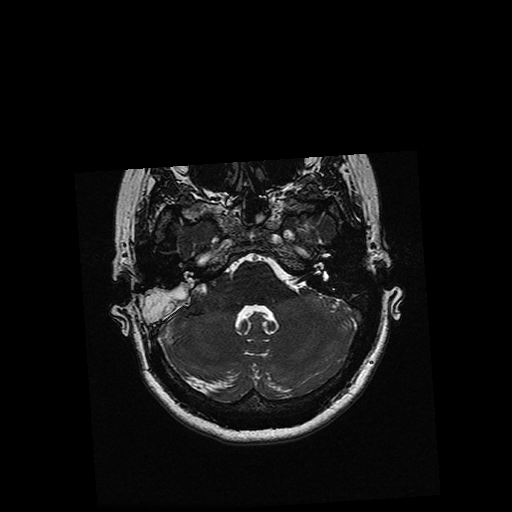
Axial MRI of the internal auditory canals at 1.5 T in a female patient, from routine clinical care. The patient's right is on the left of the image.
Heavily T2-weighted 3D FIESTA, slice 72 of 164 (counted upward, 0.4 mm apart).
FINDINGS:
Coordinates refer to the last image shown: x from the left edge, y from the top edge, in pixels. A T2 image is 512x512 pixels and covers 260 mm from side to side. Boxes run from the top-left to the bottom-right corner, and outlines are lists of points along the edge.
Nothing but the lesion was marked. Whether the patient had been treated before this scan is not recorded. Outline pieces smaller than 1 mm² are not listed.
There is a right-sided vestibular schwannoma, outline (230 274), (229 273), (223 273), (217 279), (212 280), (211 282), (209 282), (209 284), (207 286), (208 291), (209 292), (224 292), (226 289), (226 286), (227 286), (226 285), (227 280), (231 279). Longest in-plane diameter 14 mm, perpendicular width 8.6 mm. Its signal is lower than that of CSF on this sequence.
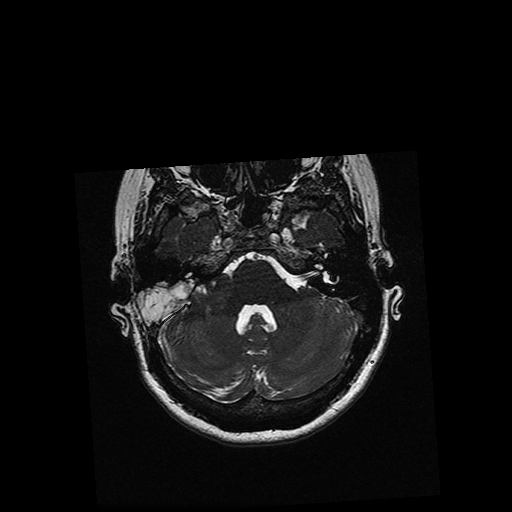
Slice 75 of 164, 1.2 mm higher.
The tumor on this image: outline (230 276), (227 273), (219 273), (216 277), (214 277), (209 282), (206 290), (208 290), (208 292), (219 292), (225 286), (227 286), (227 283), (230 279). Longest in-plane diameter 14 mm, perpendicular width 8.3 mm.
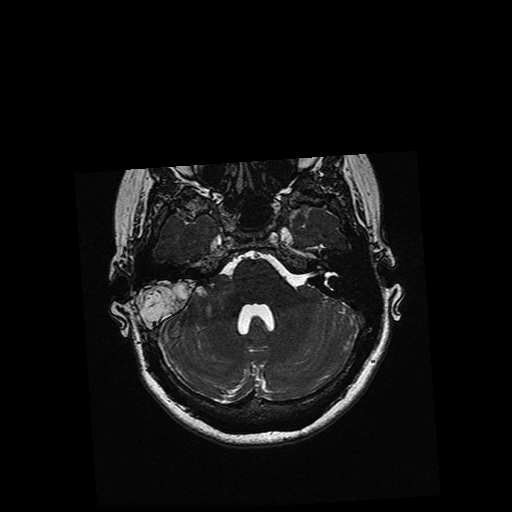
Slice 78 of 164, 1.2 mm higher.
The tumor on this image: outline (231 279), (225 274), (221 274), (218 276), (211 277), (204 284), (205 290), (210 291), (214 294), (218 294), (218 293), (222 292), (223 290), (230 288). Longest in-plane diameter 14 mm, perpendicular width 9.3 mm. Its signal is lower than that of CSF on this sequence.
Impression:
These levels pass through the lower part of the tumor, which is 15 mm tall in all.